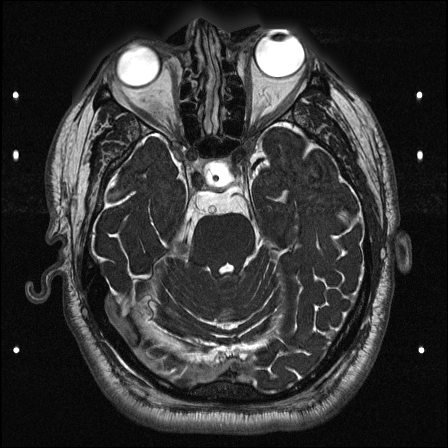
67-year-old man. Axial 1.5 T MRI through the skull base and posterior fossa, done to plan Gamma Knife treatment; right side of the patient on the left.
Thin-slice T2-weighted CISS, slice 21 of 80 (counted upward, 1.5 mm apart).
Findings:
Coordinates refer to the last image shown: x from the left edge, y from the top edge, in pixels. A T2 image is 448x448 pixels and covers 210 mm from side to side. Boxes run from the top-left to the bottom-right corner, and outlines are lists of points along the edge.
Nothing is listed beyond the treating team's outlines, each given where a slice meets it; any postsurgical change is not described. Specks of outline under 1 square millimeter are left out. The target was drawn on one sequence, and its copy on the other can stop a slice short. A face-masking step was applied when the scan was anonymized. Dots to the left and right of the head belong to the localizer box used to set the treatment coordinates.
Right vestibular schwannoma (acoustic neuroma): outline (x=171, y=245), (x=179, y=241), (x=182, y=241), (x=187, y=248), (x=187, y=252), (x=181, y=257), (x=171, y=253), (x=170, y=249). It measures 8.2 x 7.4 mm on this slice (longest diameter and the width at right angles to it). Its signal is lower than that of CSF on this sequence.
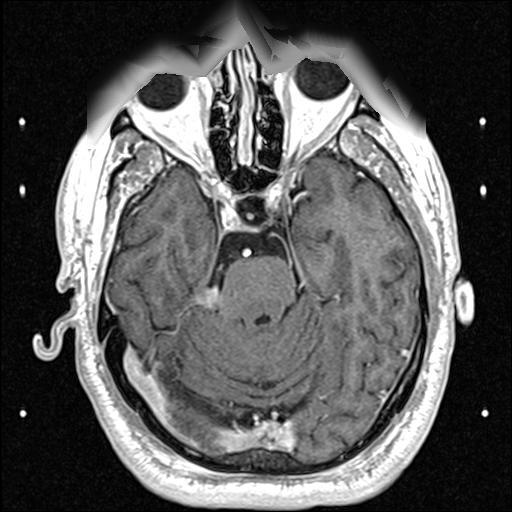
Post-gadolinium T1-weighted image at about the same level (slice 42 of 120).
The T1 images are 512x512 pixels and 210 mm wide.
The tumor on this image: outline (x=217, y=301), (x=211, y=307), (x=199, y=303), (x=198, y=300), (x=198, y=295), (x=201, y=292), (x=208, y=289), (x=212, y=289), (x=217, y=296). It measures 8.2 x 7.4 mm on this slice (longest diameter and the width at right angles to it). It enhances strongly and fairly evenly.
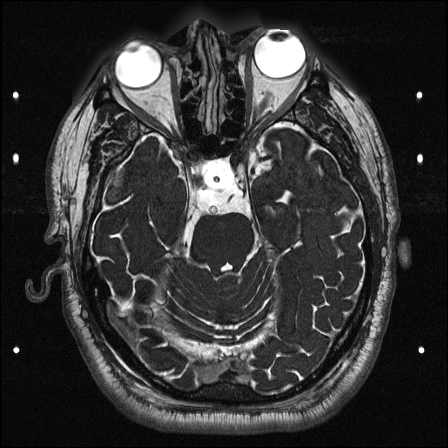
Next slice up, thin-slice T2-weighted CISS (22 of 80).
The tumor on this image: box x1=176, y1=243, x2=184, y2=246. It measures 3.7 x 1.4 mm on this slice (longest diameter and the width at right angles to it).
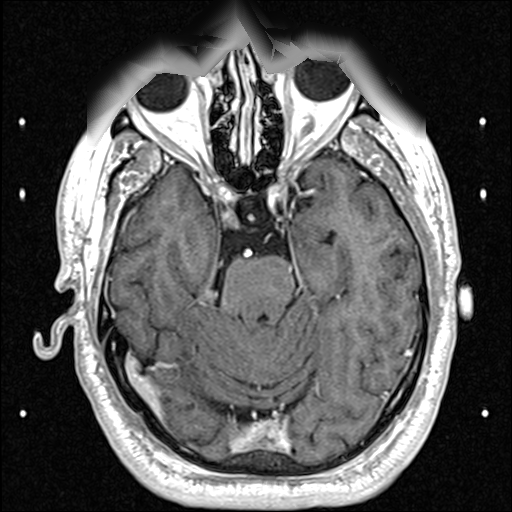
Post-gadolinium T1-weighted image at about the same level (slice 43 of 120).
The tumor on this image: box x1=204, y1=291, x2=214, y2=301. It measures 4.8 x 4.4 mm on this slice (longest diameter and the width at right angles to it). The lesion enhances. This is the highest slice with a tumor outline.
Impression:
These levels pass through the upper part of the tumor, which is 22 mm tall in all.